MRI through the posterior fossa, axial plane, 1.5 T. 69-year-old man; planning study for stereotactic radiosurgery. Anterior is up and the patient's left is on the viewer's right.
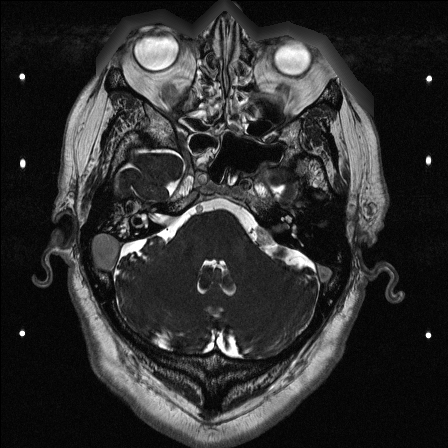
CISS, slice 34 of 80 (counted upward, 1.5 mm apart).
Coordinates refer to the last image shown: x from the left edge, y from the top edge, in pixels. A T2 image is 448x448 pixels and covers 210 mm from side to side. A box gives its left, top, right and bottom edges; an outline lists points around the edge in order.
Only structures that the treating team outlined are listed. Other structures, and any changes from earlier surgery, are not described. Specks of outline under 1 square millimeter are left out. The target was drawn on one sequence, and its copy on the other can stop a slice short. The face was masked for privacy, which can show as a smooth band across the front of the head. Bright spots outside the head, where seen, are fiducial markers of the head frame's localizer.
Left vestibular schwannoma (acoustic neuroma): box left=256, top=226, right=273, bottom=246. Longest in-plane diameter 11 mm, perpendicular width 7.8 mm. Compared with the bright fluid it appears gray.
The left cochlea: box left=281, top=215, right=292, bottom=223.
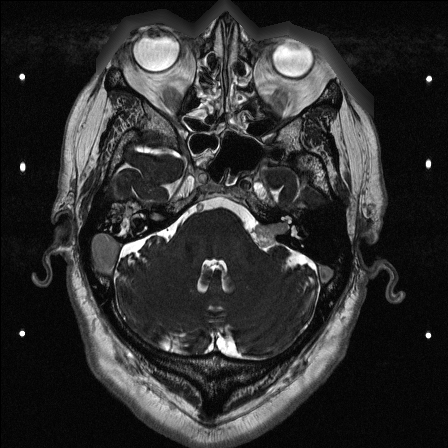
Next slice up, CISS (35 of 80).
The tumor on this image: box left=255, top=222, right=289, bottom=247. Longest in-plane diameter 16 mm, perpendicular width 11 mm. Its signal is lower than that of CSF on this sequence.
The left cochlea: box left=281, top=215, right=292, bottom=224.
These levels pass through the lower part of a left vestibular schwannoma (acoustic neuroma) that spans 10 mm from bottom to top.
At its closest, the tumor reaches to within a millimeter of the cochlea.